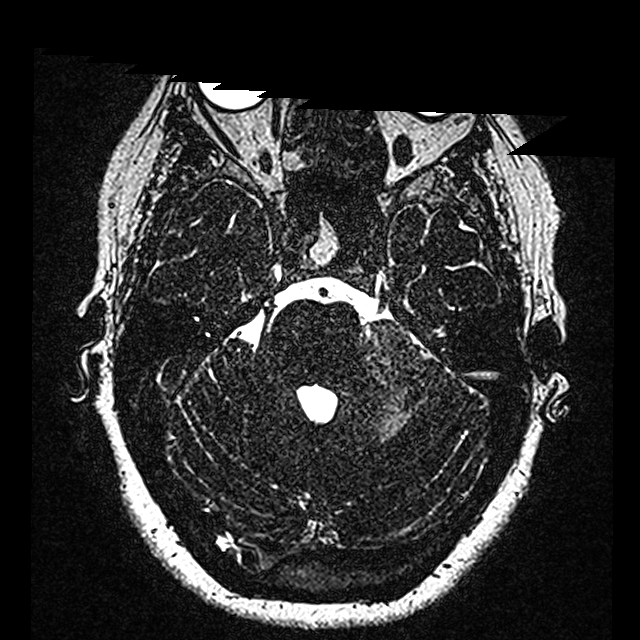
Axial MRI of the internal auditory canals at 1.5 T in a woman, from routine clinical care. The patient's right is on the left of the image.
High-resolution T2-weighted (SPACE), slice 48 of 72 (counted upward, 0.6 mm apart).
Findings:
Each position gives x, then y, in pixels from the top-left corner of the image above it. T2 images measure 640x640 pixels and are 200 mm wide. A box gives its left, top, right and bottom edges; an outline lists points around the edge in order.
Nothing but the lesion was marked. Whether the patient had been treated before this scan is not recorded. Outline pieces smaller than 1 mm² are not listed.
There is a left-sided vestibular schwannoma (acoustic neuroma), outline (361,325), (357,341), (359,358), (372,380), (382,389), (401,391), (423,375), (425,363), (418,348), (395,321), (383,318). It measures 25 x 19 mm on this slice (longest diameter and the width at right angles to it). It is darker than the cerebrospinal fluid.
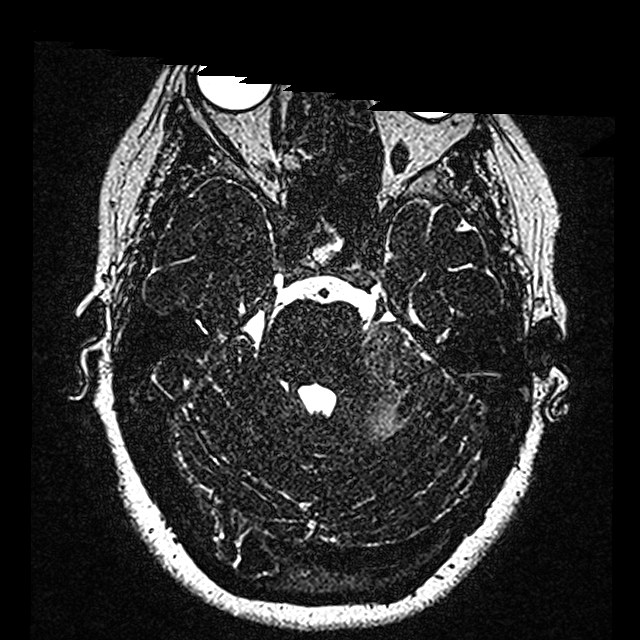
Slice 50 of 72, 1.2 mm higher.
The tumor on this image: outline (382,320), (373,324), (362,336), (361,359), (364,372), (387,389), (398,389), (425,375), (431,368), (431,362), (425,358), (420,346), (402,326). It measures 24 x 20 mm on this slice (longest diameter and the width at right angles to it).
Impression:
These levels pass through the upper part of the tumor, which is 19 mm tall in all.